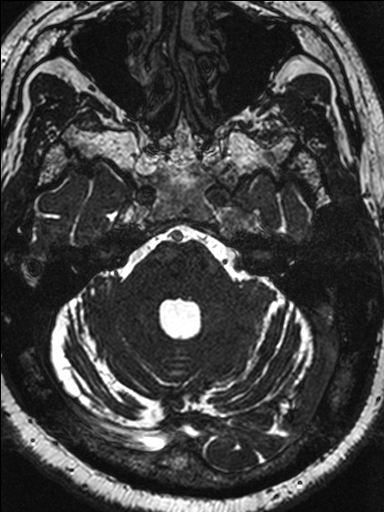
Routine MRI of the internal auditory meatuses and cerebellopontine angles, axial plane, 1.5 T, male patient. The patient's left is on the viewer's right.
Slice 38 of 64, CISS (0.7 mm spacing, numbered from below).
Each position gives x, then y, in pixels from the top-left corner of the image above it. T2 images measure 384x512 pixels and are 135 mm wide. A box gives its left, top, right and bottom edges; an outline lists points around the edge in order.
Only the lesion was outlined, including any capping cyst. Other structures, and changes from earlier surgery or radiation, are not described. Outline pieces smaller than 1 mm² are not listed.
On the patient's left side there is a vestibular schwannoma (acoustic neuroma): 2 parts, box left=251, top=251, right=272, bottom=262; box left=234, top=257, right=244, bottom=271. Its signal is lower than that of CSF on this sequence.
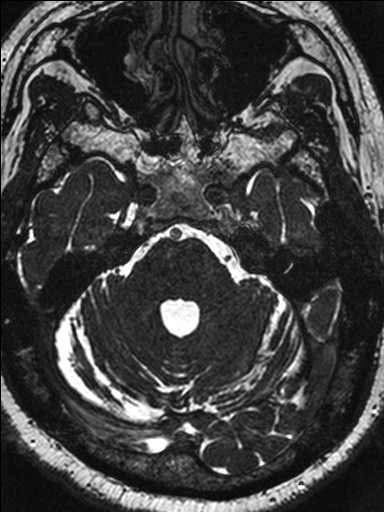
Slice 40 of 64.
The tumor on this image: box left=254, top=251, right=265, bottom=261. On this slice it is 4 mm along its longest axis and 3.6 mm across. The tumor's outline ends on this slice.
These levels pass through the upper part of a left vestibular schwannoma (acoustic neuroma) that spans 9.1 mm from bottom to top.